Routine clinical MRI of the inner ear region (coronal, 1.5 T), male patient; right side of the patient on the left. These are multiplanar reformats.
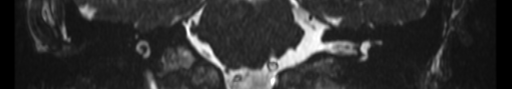
T2-weighted, slice 78 of 129 (counted from the front, 1.4 mm apart).
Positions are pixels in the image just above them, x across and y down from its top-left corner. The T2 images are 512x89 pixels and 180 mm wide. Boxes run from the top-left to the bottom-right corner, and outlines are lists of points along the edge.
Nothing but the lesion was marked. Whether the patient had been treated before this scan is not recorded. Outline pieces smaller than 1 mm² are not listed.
There is a right-sided vestibular schwannoma (acoustic neuroma), box [143, 47, 146, 50]. Longest in-plane diameter 1.4 mm, perpendicular width 1.4 mm. This slice clips the front edge of the tumor.
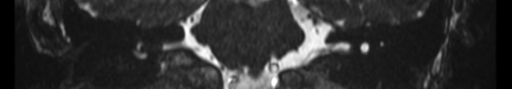
1.4 mm further back: slice 79/129.
Schwannoma, box [141, 43, 163, 52]. Longest in-plane diameter 8.1 mm, perpendicular width 4.6 mm.
Largest coronal size 8.1 x 4.6 mm, anteroposterior extent 7 mm, volume 0.09 cm³ (from the outlines on all slices).